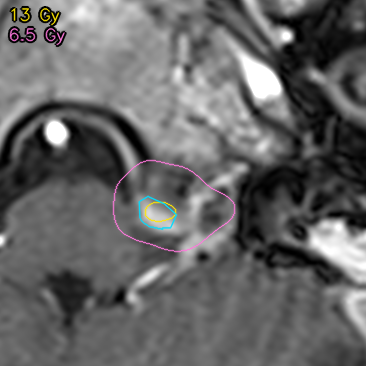
Close-up axial MR images (50 mm field) with the lines of a single-session Gamma Knife plan; 40-year-old woman, patient's left on the viewer's right.
Post-gadolinium T1-weighted, lower part of the target.
FINDINGS:
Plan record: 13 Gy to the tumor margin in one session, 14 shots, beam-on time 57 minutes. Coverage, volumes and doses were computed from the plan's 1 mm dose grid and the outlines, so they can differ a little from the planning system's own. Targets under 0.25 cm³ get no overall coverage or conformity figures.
A left acoustic neuroma (vestibular schwannoma) is outlined in cyan. The prescription dose of 13 Gy is drawn in yellow and the 6.5 Gy isodose in pink. On this slice about 53% of the target is inside the prescription isodose, and the rest lies outside it.
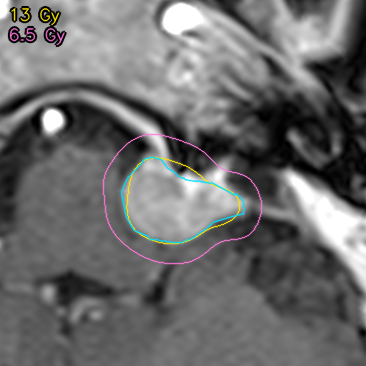
Level of the largest cross-section, post-gadolinium T1-weighted.
The prescription line covers about 96% of the target on this slice.
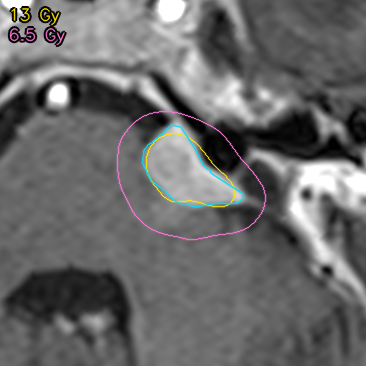
Post-gadolinium T1-weighted, upper part of the target.
The prescription line covers about 90% of the target on this slice.
Impression:
Target 1.4 cm³; prescription isodose volume 1.4 cm³; coverage ~92%; selectivity ~0.89; Paddick conformity index ~0.82; gradient index ~2.8; maximum dose ~26 Gy (prescription at the 51% isodose).